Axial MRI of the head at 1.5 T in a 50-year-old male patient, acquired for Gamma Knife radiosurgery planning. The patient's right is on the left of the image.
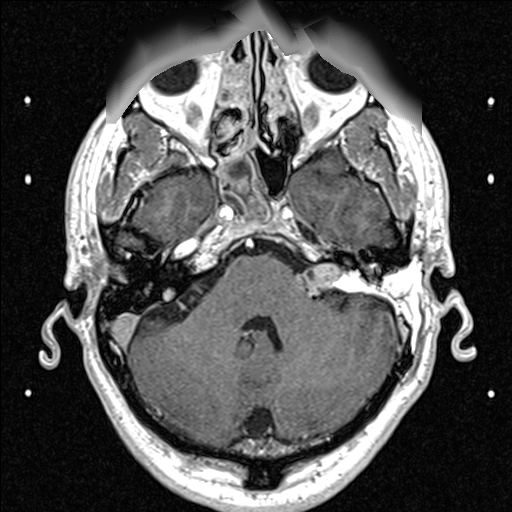
Contrast-enhanced T1-weighted 3D gradient-echo image, slice 34/120 from the bottom; slice spacing 1.5 mm.
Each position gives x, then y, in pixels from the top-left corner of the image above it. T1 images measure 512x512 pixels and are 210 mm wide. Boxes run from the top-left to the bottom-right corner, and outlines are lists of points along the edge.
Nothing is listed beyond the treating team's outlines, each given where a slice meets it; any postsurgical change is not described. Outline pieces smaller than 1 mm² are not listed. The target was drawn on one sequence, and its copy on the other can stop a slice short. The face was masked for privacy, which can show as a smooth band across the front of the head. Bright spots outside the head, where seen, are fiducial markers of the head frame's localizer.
Acoustic neuroma (vestibular schwannoma) on the left, box [295, 263, 342, 298]. Longest in-plane diameter 19 mm, perpendicular width 13 mm. The enhancement is patchy, and part of the lesion stays darker.
The left cochlea: box [342, 257, 355, 267].
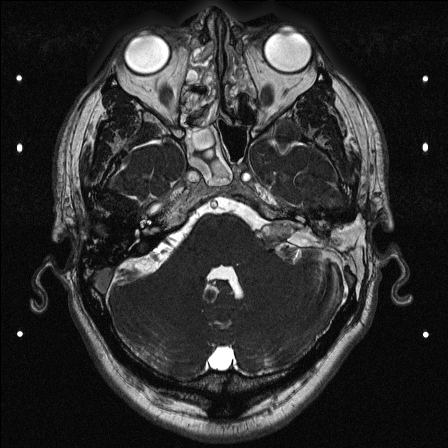
The matching CISS slice (26 of 80).
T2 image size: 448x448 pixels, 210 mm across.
Schwannoma, box [254, 220, 295, 251]. Longest in-plane diameter 20 mm, perpendicular width 12 mm. Compared with the bright fluid it appears gray.
The left cochlea: box [295, 215, 306, 223].
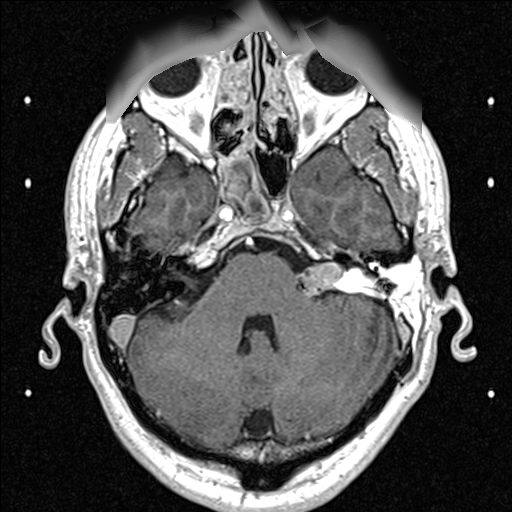
Slice 35 of 120, contrast-enhanced T1-weighted 3D gradient-echo.
Schwannoma, box [294, 262, 343, 298]. Longest in-plane diameter 21 mm, perpendicular width 12 mm. It is bright after contrast.
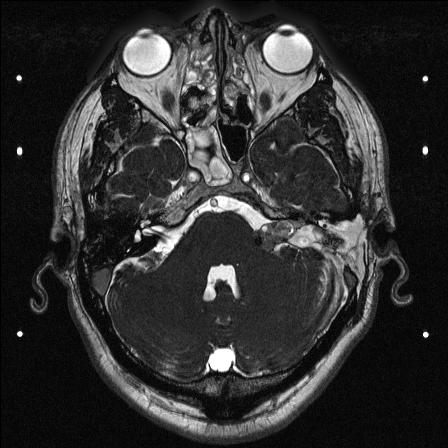
The matching CISS slice (27 of 80).
Schwannoma, box [253, 220, 295, 251]. Longest in-plane diameter 21 mm, perpendicular width 12 mm.
Left acoustic neuroma (vestibular schwannoma), 21 x 12 mm at its widest on T1, 15 mm craniocaudally; volume 1.8 cm³.
The shortest distance from the tumor to the cochlea, over all slices, is 2.7 mm.